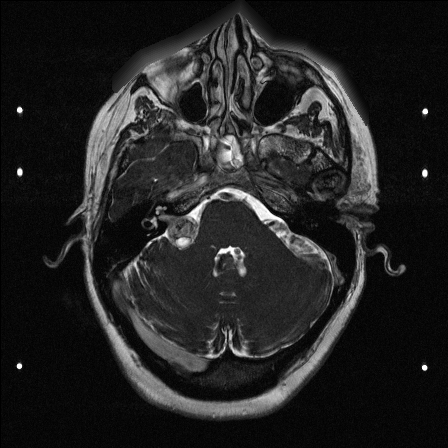
Axial MRI of the head at 1.5 T in a 59-year-old woman, acquired for Gamma Knife radiosurgery planning. The patient's right is on the left of the image.
Slice 33 of 80, CISS (1.5 mm spacing, numbered from below).
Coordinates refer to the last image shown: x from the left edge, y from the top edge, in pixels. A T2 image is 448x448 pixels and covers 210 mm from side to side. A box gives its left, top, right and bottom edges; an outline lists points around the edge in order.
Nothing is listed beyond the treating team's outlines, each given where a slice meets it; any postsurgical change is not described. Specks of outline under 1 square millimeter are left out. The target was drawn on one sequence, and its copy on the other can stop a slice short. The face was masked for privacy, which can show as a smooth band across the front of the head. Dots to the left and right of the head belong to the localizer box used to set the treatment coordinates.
Acoustic neuroma (vestibular schwannoma) on the right, outline (199, 223), (200, 229), (198, 234), (193, 243), (188, 248), (181, 249), (172, 244), (170, 241), (167, 231), (169, 225), (167, 223), (170, 220), (170, 218), (177, 216), (188, 216). On this slice it is 16 mm along its longest axis and 16 mm across.
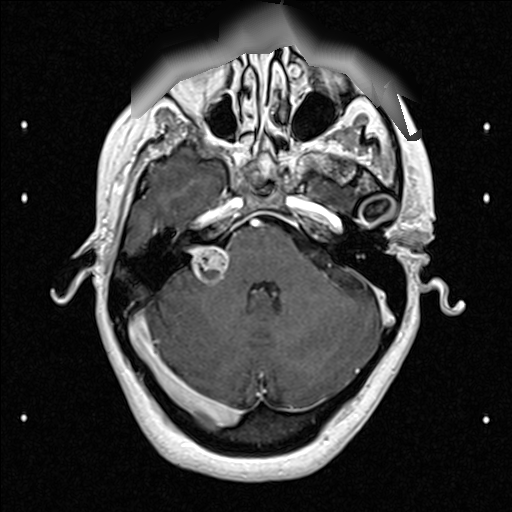
Nearly the same level, T1-weighted with contrast, slice 42/120.
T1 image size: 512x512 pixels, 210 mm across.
Schwannoma, outline (221, 280), (216, 284), (208, 285), (198, 279), (192, 269), (192, 255), (188, 252), (188, 250), (198, 246), (216, 246), (230, 253), (228, 269). On this slice it is 18 mm along its longest axis and 17 mm across. Enhancement is heterogeneous, with some poorly enhancing parts.
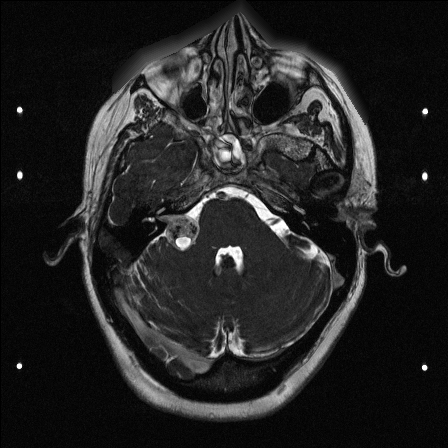
CISS, one slice higher (34/80).
Schwannoma, outline (194, 245), (187, 251), (183, 251), (173, 247), (166, 235), (167, 224), (162, 219), (163, 217), (171, 215), (186, 215), (199, 222), (200, 225), (200, 231). On this slice it is 20 mm along its longest axis and 16 mm across.
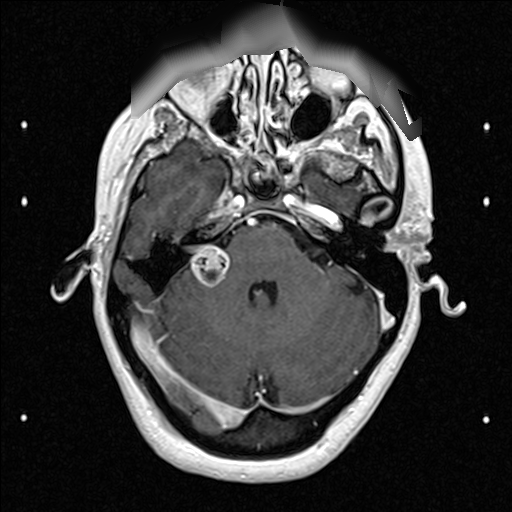
Nearly the same level, T1-weighted with contrast, slice 43/120.
Schwannoma, outline (185, 247), (207, 244), (215, 246), (224, 251), (230, 259), (230, 266), (224, 280), (212, 288), (200, 283), (191, 269), (190, 260), (194, 255), (185, 250). On this slice it is 21 mm along its longest axis and 16 mm across.
The tumor is at its widest on T1 slice 43: 21 x 16 mm. Over all slices it is 16 mm tall, with a volume of 2.2 cm³.